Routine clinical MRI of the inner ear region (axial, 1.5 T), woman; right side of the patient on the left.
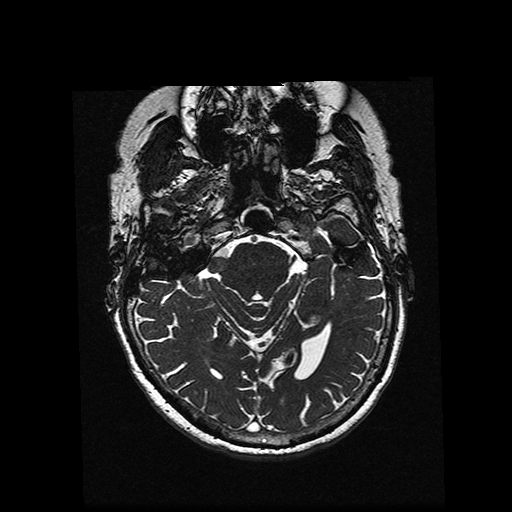
High-resolution T2-weighted (FIESTA) image, slice 90/144 from the bottom; slice spacing 0.4 mm.
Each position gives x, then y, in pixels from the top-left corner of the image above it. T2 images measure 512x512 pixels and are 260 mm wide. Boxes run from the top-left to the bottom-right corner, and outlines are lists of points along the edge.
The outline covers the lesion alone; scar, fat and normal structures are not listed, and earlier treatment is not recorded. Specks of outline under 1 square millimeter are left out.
Right vestibular schwannoma: outline [210, 261], [210, 264], [208, 266], [208, 271], [211, 274], [228, 270], [228, 262], [227, 262], [227, 259], [225, 259], [225, 258], [214, 257]. It measures 11 x 9.4 mm on this slice (longest diameter and the width at right angles to it). Its signal is lower than that of CSF on this sequence.
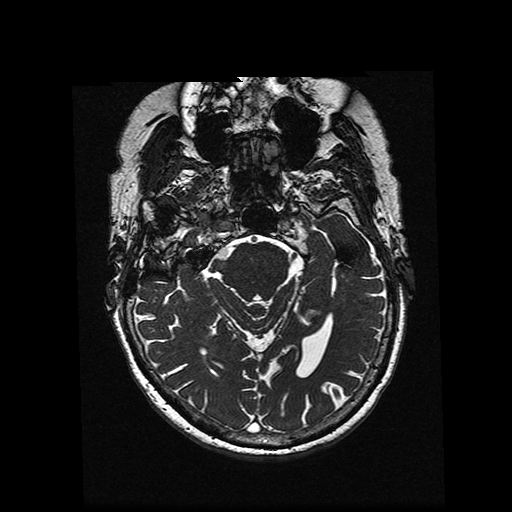
1.2 mm higher: slice 93/144.
Schwannoma, outline [213, 260], [213, 262], [211, 264], [211, 268], [209, 269], [210, 273], [220, 272], [221, 275], [225, 275], [228, 270], [228, 261], [220, 260], [220, 259]. It measures 11 x 9.6 mm on this slice (longest diameter and the width at right angles to it). Compared with the bright fluid it appears gray.
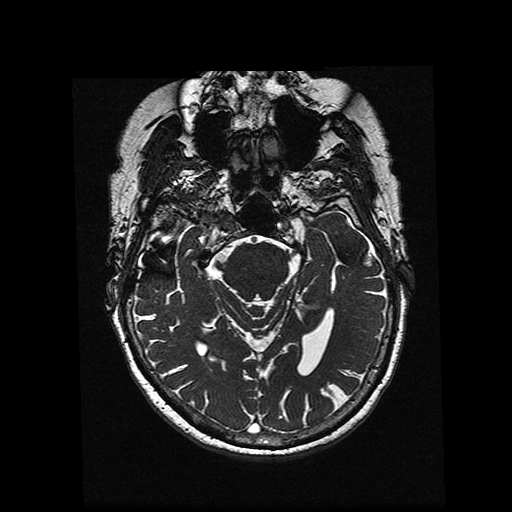
1.2 mm higher: slice 96/144.
Schwannoma, box left=216, top=262, right=224, bottom=271. It measures 5.4 x 3.7 mm on this slice (longest diameter and the width at right angles to it). The tumor's outline ends on this slice.
These levels pass through the upper part of the tumor, which is 14 mm tall in all.